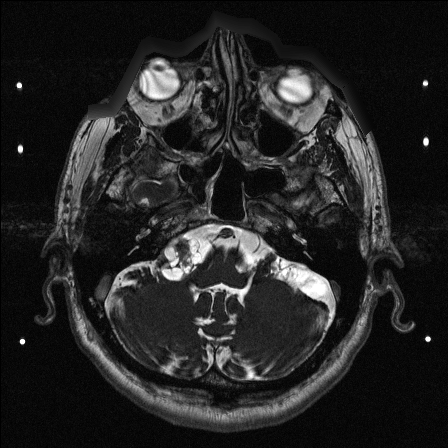
70-year-old man. Axial 1.5 T MRI through the skull base and posterior fossa, done to plan Gamma Knife treatment; right side of the patient on the left.
Slice 25 of 80, CISS (1.5 mm spacing, numbered from below).
FINDINGS:
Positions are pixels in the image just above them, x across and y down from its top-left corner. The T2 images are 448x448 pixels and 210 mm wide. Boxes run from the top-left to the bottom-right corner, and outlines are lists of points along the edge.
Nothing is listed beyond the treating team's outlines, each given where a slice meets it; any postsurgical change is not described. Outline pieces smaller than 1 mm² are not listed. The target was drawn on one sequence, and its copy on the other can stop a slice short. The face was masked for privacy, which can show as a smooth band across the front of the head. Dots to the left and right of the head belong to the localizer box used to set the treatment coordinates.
Vestibular schwannoma on the right, outline (199, 242), (198, 252), (201, 258), (189, 276), (179, 282), (169, 282), (164, 279), (155, 266), (157, 256), (164, 245), (180, 237), (192, 239). Longest in-plane diameter 24 mm, perpendicular width 18 mm.
Cochlea on the right, box [139, 227, 152, 237].
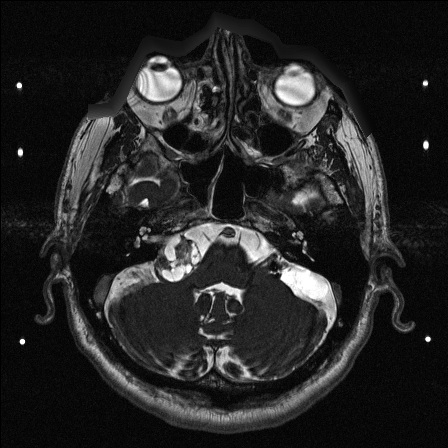
Slice 26 of 80, CISS.
Tumor: outline (196, 241), (201, 255), (200, 260), (185, 279), (171, 283), (158, 275), (155, 263), (159, 251), (157, 247), (151, 245), (153, 244), (152, 239), (154, 236), (187, 236). Longest in-plane diameter 25 mm, perpendicular width 24 mm.
Cochlea on the right, box [138, 226, 151, 236].
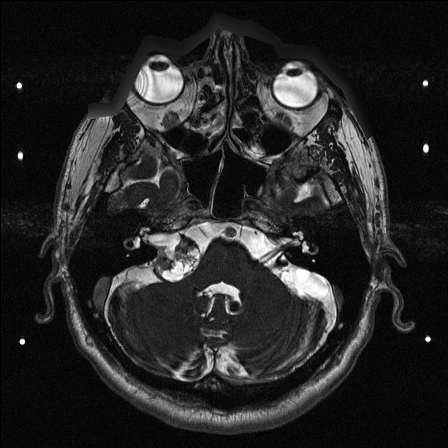
Slice 27 of 80, CISS.
Tumor: outline (200, 262), (181, 282), (171, 283), (161, 280), (153, 267), (157, 251), (149, 238), (157, 232), (180, 232), (186, 235), (197, 246), (201, 253). Longest in-plane diameter 27 mm, perpendicular width 24 mm.
Cochlea on the right, box [139, 226, 152, 236].
Impression:
These levels pass through the lower part of a right vestibular schwannoma that spans 28 mm from bottom to top.
At their closest over all slices, the outlines of the tumor and the cochlea are 1.3 mm apart.